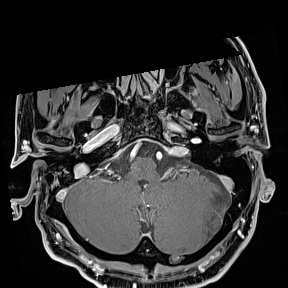
Routine clinical MRI of the inner ear region (axial, 3 T), male patient; right side of the patient on the left.
Post-gadolinium T1-weighted image, slice 20/44 from the bottom; slice spacing 1 mm.
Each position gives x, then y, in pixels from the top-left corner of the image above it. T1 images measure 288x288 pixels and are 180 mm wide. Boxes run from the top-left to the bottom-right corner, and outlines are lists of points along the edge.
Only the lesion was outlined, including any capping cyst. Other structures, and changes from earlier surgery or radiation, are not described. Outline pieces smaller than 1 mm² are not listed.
Vestibular schwannoma on the right, box {"x1": 92, "y1": 169, "x2": 102, "y2": 176}. It measures 6.9 x 4.1 mm on this slice (longest diameter and the width at right angles to it). The tumor's outline begins on this slice and continues upward.
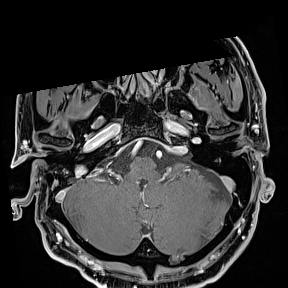
Slice 21 of 44.
The tumor on this image: box {"x1": 91, "y1": 169, "x2": 103, "y2": 176}. It measures 8.6 x 4.5 mm on this slice (longest diameter and the width at right angles to it). It enhances and is brighter than brain.
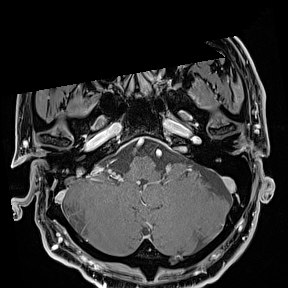
Slice 22 of 44.
The tumor on this image: outline (104 168), (102 168), (99 165), (95 165), (95 168), (92 170), (90 175), (95 176), (96 174), (102 172), (104 170). It measures 9.7 x 6.1 mm on this slice (longest diameter and the width at right angles to it). It enhances and is brighter than brain.
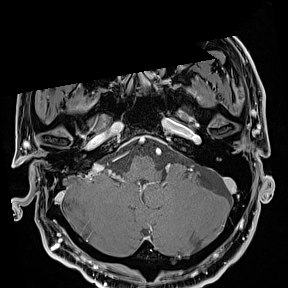
Slice 23 of 44.
The tumor on this image: outline (105 167), (97 162), (94 162), (94 165), (93 165), (92 169), (87 173), (87 178), (89 180), (93 180), (96 175), (102 174). It measures 13 x 9.2 mm on this slice (longest diameter and the width at right angles to it). The lesion enhances.
These levels pass through the lower part of the tumor, which is 12 mm tall in all.